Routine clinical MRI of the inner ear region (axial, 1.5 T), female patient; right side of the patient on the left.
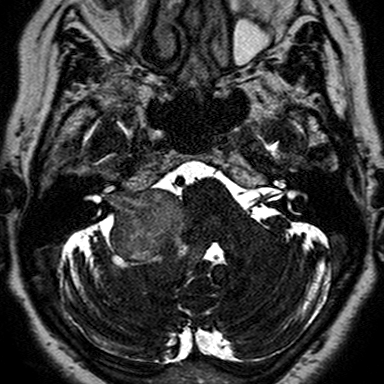
T2-weighted 3D DRIVE image, slice 45/90 from the bottom; slice spacing 0.6 mm.
Findings:
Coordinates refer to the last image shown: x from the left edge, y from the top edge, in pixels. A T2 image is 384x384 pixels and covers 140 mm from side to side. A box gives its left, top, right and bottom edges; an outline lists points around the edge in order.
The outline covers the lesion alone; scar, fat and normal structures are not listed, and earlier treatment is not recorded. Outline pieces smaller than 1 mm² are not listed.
Vestibular schwannoma (acoustic neuroma) on the right, outline [174, 193], [143, 189], [134, 196], [112, 193], [104, 196], [114, 212], [101, 223], [100, 230], [111, 248], [113, 265], [120, 269], [140, 269], [180, 248], [192, 229], [193, 218]. On this slice it is 34 mm along its longest axis and 33 mm across. It is darker than the cerebrospinal fluid.
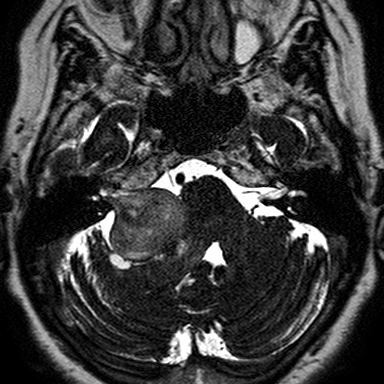
Slice 47 of 90.
The tumor on this image: outline [188, 205], [161, 188], [143, 189], [119, 197], [104, 196], [113, 205], [102, 222], [111, 265], [117, 268], [140, 266], [174, 247], [188, 231]. On this slice it is 36 mm along its longest axis and 30 mm across.
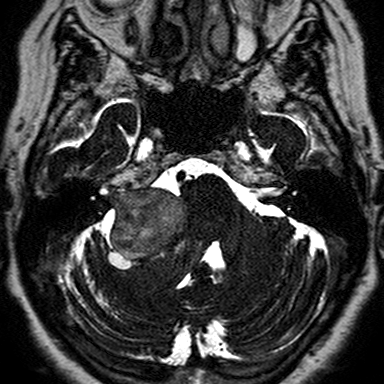
Slice 49 of 90.
The tumor on this image: outline [172, 191], [160, 187], [132, 188], [111, 192], [105, 197], [112, 205], [102, 222], [102, 231], [110, 245], [105, 258], [110, 264], [129, 270], [176, 245], [186, 232], [190, 211]. On this slice it is 36 mm along its longest axis and 30 mm across.
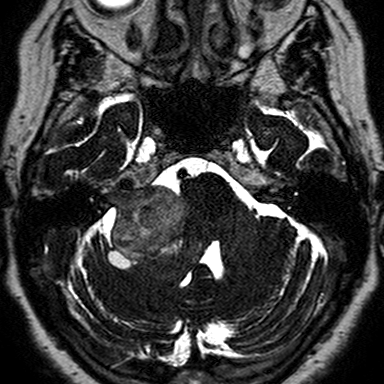
Slice 51 of 90.
The tumor on this image: outline [183, 197], [164, 186], [109, 193], [107, 199], [111, 206], [103, 219], [103, 228], [111, 246], [105, 255], [113, 266], [126, 271], [144, 266], [181, 233], [188, 217]. On this slice it is 36 mm along its longest axis and 29 mm across.
Impression:
These levels pass through the middle part of a right vestibular schwannoma (acoustic neuroma) that spans 32 mm from bottom to top.